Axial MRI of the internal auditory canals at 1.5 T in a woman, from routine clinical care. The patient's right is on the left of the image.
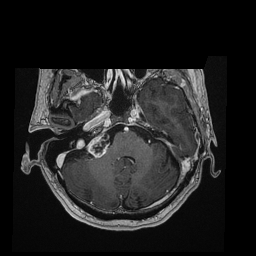
Slice 32 of 116, post-gadolinium T1-weighted (1.5 mm spacing, numbered from below).
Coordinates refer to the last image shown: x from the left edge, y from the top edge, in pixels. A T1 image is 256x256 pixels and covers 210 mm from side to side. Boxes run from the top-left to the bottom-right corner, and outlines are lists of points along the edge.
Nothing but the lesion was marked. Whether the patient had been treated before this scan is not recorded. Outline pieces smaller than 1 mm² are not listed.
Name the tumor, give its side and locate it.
On the patient's right side there is an acoustic neuroma (vestibular schwannoma): outline (108, 134), (104, 133), (93, 137), (93, 139), (87, 145), (87, 150), (93, 157), (102, 158), (107, 153), (107, 150), (111, 144). On this slice it is 22 mm along its longest axis and 17 mm across. It is largely non-enhancing inside, a cystic-looking pattern.
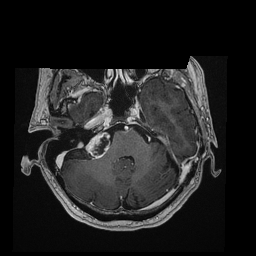
Slice 33 of 116.
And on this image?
Tumor: outline (105, 131), (102, 131), (100, 133), (95, 134), (88, 141), (88, 143), (86, 145), (86, 151), (88, 152), (89, 156), (92, 157), (93, 159), (101, 158), (103, 155), (105, 155), (105, 153), (108, 151), (108, 149), (110, 147), (111, 137). On this slice it is 25 mm along its longest axis and 19 mm across.
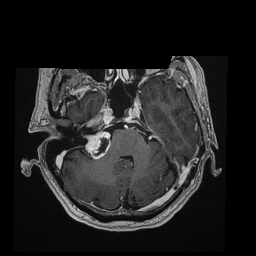
Slice 34 of 116.
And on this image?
Tumor: outline (107, 131), (100, 131), (96, 134), (83, 136), (84, 139), (87, 139), (87, 143), (85, 144), (84, 148), (89, 156), (94, 160), (102, 158), (105, 154), (107, 154), (108, 150), (110, 149), (110, 146), (112, 144), (111, 135). On this slice it is 26 mm along its longest axis and 24 mm across. Enhancement is heterogeneous, with some poorly enhancing parts.
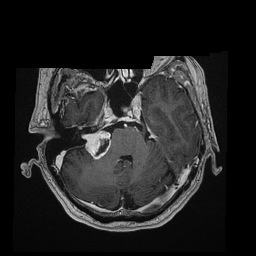
Slice 35 of 116.
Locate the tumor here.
Tumor: outline (82, 134), (82, 138), (86, 140), (86, 150), (88, 150), (93, 158), (100, 159), (101, 157), (105, 156), (105, 154), (110, 149), (111, 135), (109, 132), (96, 131), (90, 134). On this slice it is 26 mm along its longest axis and 24 mm across.
These levels pass through the lower part of the tumor, which is 21 mm tall in all.